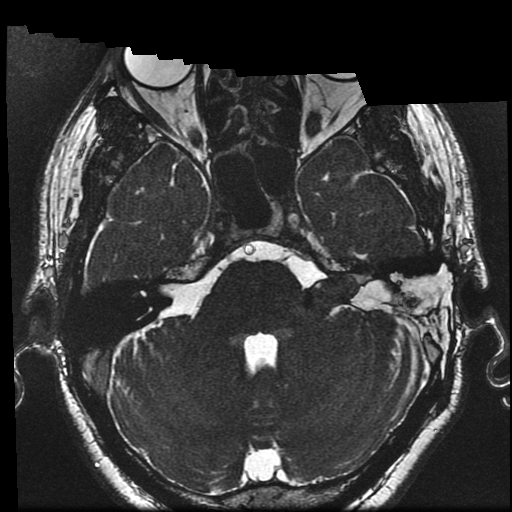
Routine clinical MRI of the inner ear region (axial, 1.5 T), male patient; right side of the patient on the left.
Heavily T2-weighted 3D FIESTA, slice 35 of 64 (counted upward, 0.5 mm apart).
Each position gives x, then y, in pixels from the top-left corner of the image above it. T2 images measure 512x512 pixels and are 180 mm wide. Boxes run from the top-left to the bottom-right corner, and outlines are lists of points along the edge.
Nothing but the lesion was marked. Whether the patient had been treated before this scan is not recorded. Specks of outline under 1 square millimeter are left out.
Left vestibular schwannoma (acoustic neuroma): outline (358,282), (349,274), (334,273), (326,280), (315,283), (309,290), (305,290), (302,293), (302,303), (304,304), (305,313), (310,318), (323,318), (332,311), (335,305), (347,303), (358,291). It measures 22 x 12 mm on this slice (longest diameter and the width at right angles to it). Compared with the bright fluid it appears gray.
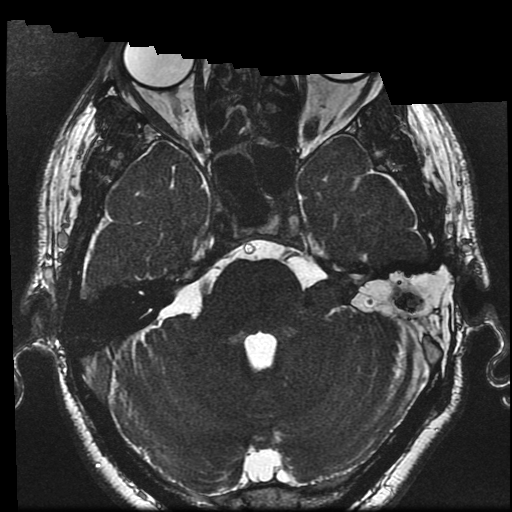
Slice 37 of 64, 1 mm higher.
The tumor on this image: outline (356,283), (345,273), (333,273), (326,280), (317,282), (313,287), (304,292), (303,304), (309,314), (322,318), (327,315), (332,308), (347,305), (350,302), (350,299), (358,293). It measures 20 x 14 mm on this slice (longest diameter and the width at right angles to it). Its signal is lower than that of CSF on this sequence.
These levels pass through the middle part of a left vestibular schwannoma (acoustic neuroma) that spans 16 mm from bottom to top.